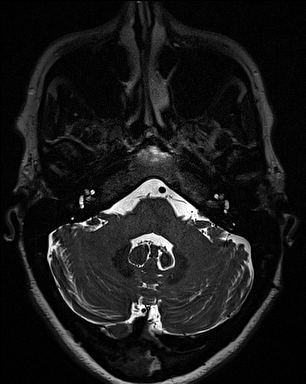
Routine clinical MRI of the inner ear region (axial, 3 T), female patient; right side of the patient on the left.
High-resolution T2-weighted (SPACE), slice 22 of 60 (counted upward, 0.5 mm apart).
Findings:
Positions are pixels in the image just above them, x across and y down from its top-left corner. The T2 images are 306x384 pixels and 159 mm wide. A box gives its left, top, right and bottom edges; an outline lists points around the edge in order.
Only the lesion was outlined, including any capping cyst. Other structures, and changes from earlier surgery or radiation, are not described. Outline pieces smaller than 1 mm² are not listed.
There is a left-sided vestibular schwannoma (acoustic neuroma), outline [206, 201], [206, 204], [208, 205], [208, 208], [219, 208], [223, 205], [223, 202], [216, 202], [213, 200]. On this slice it is 9 mm along its longest axis and 4.7 mm across. Its signal is lower than that of CSF on this sequence.
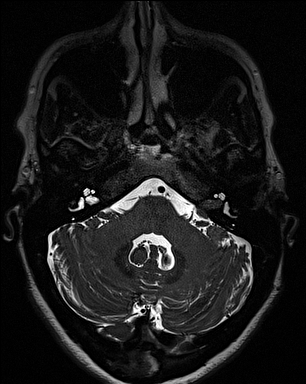
Slice 24 of 60, 1 mm higher.
The tumor on this image: outline [221, 199], [208, 199], [208, 200], [203, 201], [201, 203], [201, 210], [197, 210], [197, 214], [203, 219], [209, 219], [208, 215], [206, 214], [206, 211], [211, 211], [211, 210], [214, 210], [216, 208], [221, 207], [221, 204], [222, 204]. On this slice it is 15 mm along its longest axis and 9.5 mm across. Compared with the bright fluid it appears gray.
IMPRESSION:
These levels pass through the lower part of a left vestibular schwannoma (acoustic neuroma) that spans 7 mm from bottom to top.